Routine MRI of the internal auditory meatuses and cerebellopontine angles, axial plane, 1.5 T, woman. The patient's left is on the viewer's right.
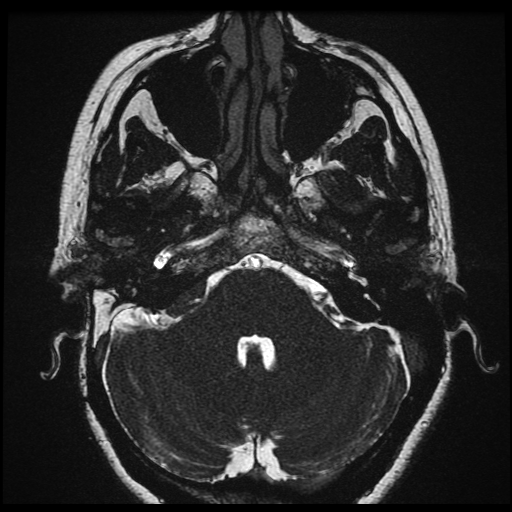
Slice 38 of 84, heavily T2-weighted 3D FIESTA (0.5 mm spacing, numbered from below).
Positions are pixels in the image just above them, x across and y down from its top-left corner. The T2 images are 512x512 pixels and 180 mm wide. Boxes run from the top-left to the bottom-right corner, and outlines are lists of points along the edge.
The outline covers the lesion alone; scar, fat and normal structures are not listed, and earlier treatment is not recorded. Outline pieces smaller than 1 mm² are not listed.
There is a right-sided acoustic neuroma (vestibular schwannoma), outline (207, 280), (205, 278), (202, 278), (193, 288), (180, 294), (178, 296), (178, 298), (174, 301), (174, 303), (176, 305), (181, 305), (182, 303), (190, 301), (190, 300), (201, 299), (204, 296), (204, 289), (207, 286). Longest in-plane diameter 14 mm, perpendicular width 5.8 mm. It is darker than the cerebrospinal fluid.
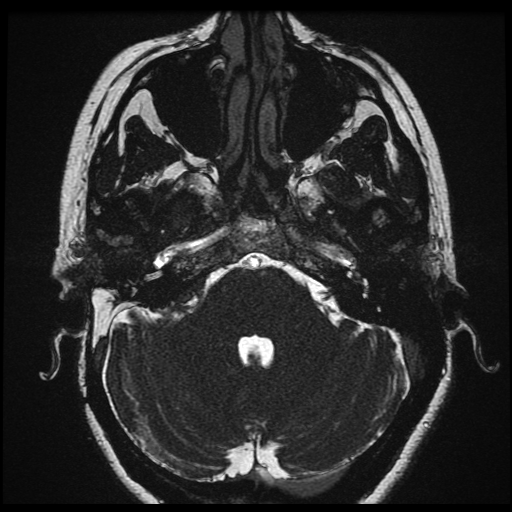
Slice 40 of 84.
Tumor: outline (207, 279), (205, 277), (201, 277), (193, 286), (189, 287), (180, 295), (178, 295), (176, 299), (180, 302), (185, 302), (192, 296), (196, 294), (201, 294), (203, 292), (202, 290), (203, 287), (207, 283). Longest in-plane diameter 13 mm, perpendicular width 5 mm. Its signal is lower than that of CSF on this sequence.
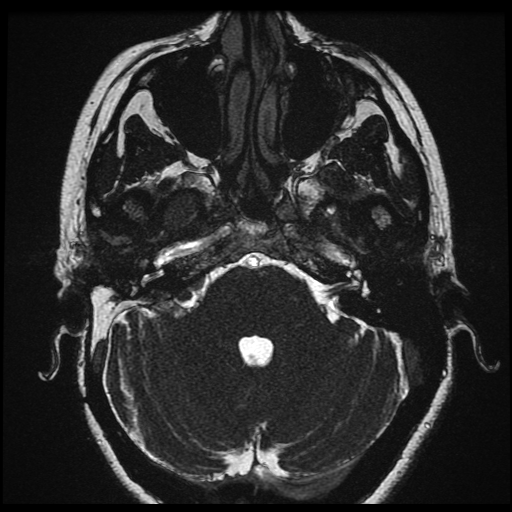
Slice 42 of 84.
Tumor: outline (206, 279), (204, 277), (201, 277), (197, 282), (193, 283), (192, 285), (189, 285), (187, 288), (185, 288), (179, 294), (178, 298), (181, 301), (188, 302), (194, 296), (193, 291), (200, 292), (202, 290), (202, 287), (206, 283). Longest in-plane diameter 12 mm, perpendicular width 4.7 mm.
These levels pass through the middle part of the tumor, which is 20 mm tall in all.